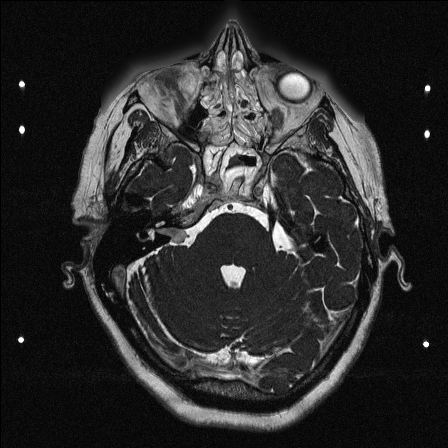
Stereotactic planning MRI (1.5 T), axial, 66-year-old female patient. Standard radiological display.
Thin-slice T2-weighted CISS, slice 40 of 80 (counted upward, 1 mm apart).
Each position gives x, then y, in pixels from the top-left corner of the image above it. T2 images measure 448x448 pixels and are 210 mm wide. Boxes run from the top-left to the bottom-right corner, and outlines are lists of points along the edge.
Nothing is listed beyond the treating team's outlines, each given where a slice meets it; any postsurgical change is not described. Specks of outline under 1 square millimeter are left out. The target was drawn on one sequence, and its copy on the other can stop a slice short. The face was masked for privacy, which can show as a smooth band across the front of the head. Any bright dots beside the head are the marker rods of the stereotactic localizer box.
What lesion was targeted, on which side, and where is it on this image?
Right vestibular schwannoma: box [158, 227, 187, 243]. On this slice it is 14 mm along its longest axis and 7.1 mm across. Its signal is lower than that of CSF on this sequence.
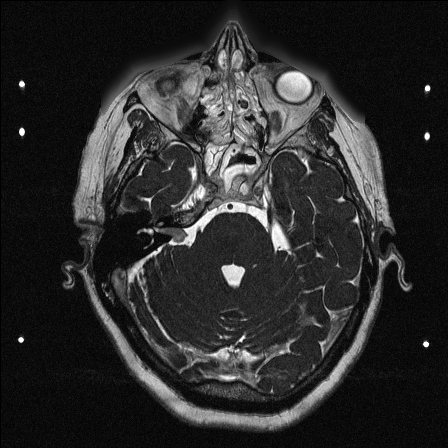
Slice 41 of 80, thin-slice T2-weighted CISS.
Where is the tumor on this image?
Tumor: box [158, 227, 186, 242]. On this slice it is 13 mm along its longest axis and 6.6 mm across.
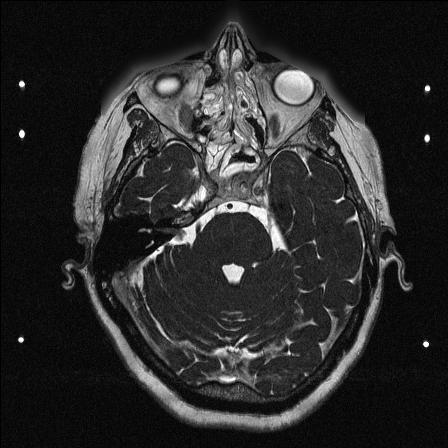
Slice 42 of 80, thin-slice T2-weighted CISS.
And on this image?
Tumor: outline (182, 238), (180, 239), (176, 238), (174, 234), (164, 231), (164, 229), (168, 228), (182, 230). On this slice it is 9.6 mm along its longest axis and 4.7 mm across.
These levels pass through the upper part of a right vestibular schwannoma that spans 6 mm from bottom to top.